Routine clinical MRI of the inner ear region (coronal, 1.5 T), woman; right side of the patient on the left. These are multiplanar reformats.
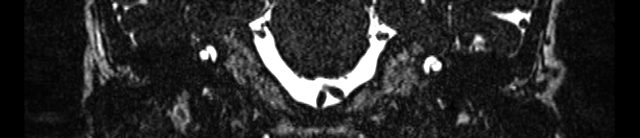
T2-weighted, slice 28 of 69 (counted from the front, 0.4 mm apart).
FINDINGS:
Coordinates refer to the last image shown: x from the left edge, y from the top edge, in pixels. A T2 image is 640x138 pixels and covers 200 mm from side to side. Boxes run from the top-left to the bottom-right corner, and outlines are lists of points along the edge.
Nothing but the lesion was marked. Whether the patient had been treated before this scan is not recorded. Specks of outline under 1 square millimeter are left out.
Vestibular schwannoma on the left, box {"left": 408, "top": 42, "right": 424, "bottom": 56}. On this slice it is 5.4 mm along its longest axis and 4.4 mm across.
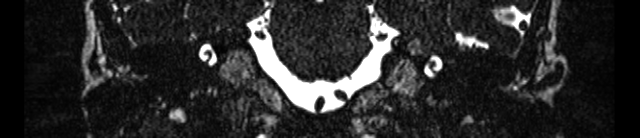
1.2 mm further back: slice 31/69.
Schwannoma, box {"left": 405, "top": 38, "right": 434, "bottom": 57}. On this slice it is 9.3 mm along its longest axis and 6.6 mm across. It is darker than the cerebrospinal fluid.
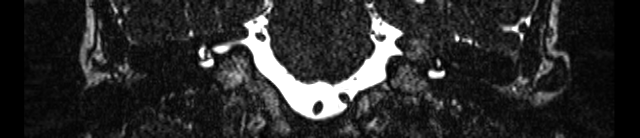
1.2 mm further back: slice 34/69.
Schwannoma, box {"left": 403, "top": 38, "right": 437, "bottom": 66}. On this slice it is 11 mm along its longest axis and 8.4 mm across. It is darker than the cerebrospinal fluid.
IMPRESSION:
These levels pass through the front part of the tumor, which measures 9.8 mm from front to back in all.